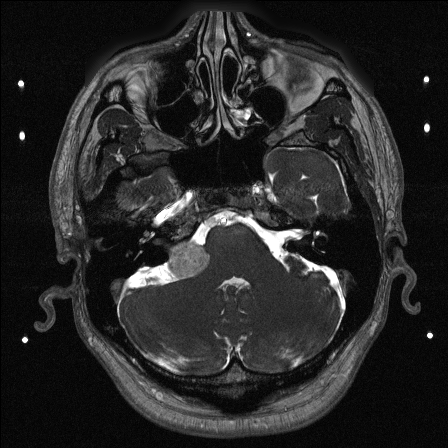
Stereotactic planning MRI (1.5 T), axial, 40-year-old male patient. Standard radiological display.
Slice 13 of 80, CISS (1.5 mm spacing, numbered from below).
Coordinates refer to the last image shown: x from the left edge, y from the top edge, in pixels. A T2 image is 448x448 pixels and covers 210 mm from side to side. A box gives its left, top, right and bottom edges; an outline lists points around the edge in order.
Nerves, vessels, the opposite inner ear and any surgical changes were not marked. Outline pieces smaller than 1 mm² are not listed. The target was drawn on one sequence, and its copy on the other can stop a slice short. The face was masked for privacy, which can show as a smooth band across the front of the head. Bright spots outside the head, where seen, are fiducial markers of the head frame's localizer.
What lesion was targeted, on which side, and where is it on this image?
There is a right-sided vestibular schwannoma (acoustic neuroma), outline (208, 266), (202, 272), (194, 277), (179, 278), (169, 270), (168, 254), (164, 245), (167, 244), (174, 245), (187, 241), (196, 242), (208, 254), (209, 259). It measures 23 x 19 mm on this slice (longest diameter and the width at right angles to it). Compared with the bright fluid it appears gray.
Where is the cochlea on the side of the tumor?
Cochlea on the right, box [144, 231, 155, 241].
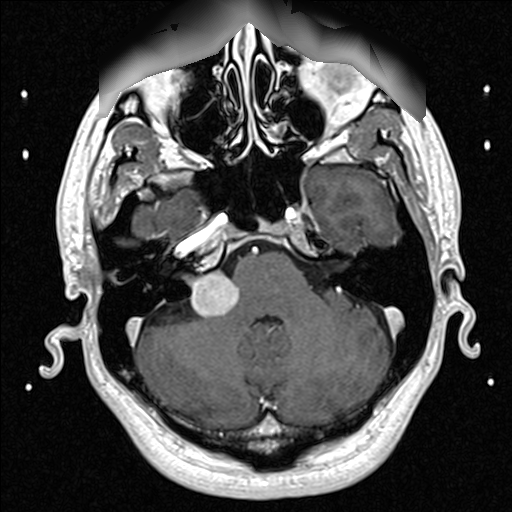
T1-weighted with contrast image at about the same level (slice 39 of 120).
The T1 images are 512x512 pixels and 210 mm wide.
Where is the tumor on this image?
Schwannoma, outline (184, 276), (191, 276), (197, 279), (216, 272), (222, 273), (237, 287), (239, 293), (238, 302), (226, 313), (219, 316), (203, 317), (192, 305), (192, 287). It measures 24 x 19 mm on this slice (longest diameter and the width at right angles to it). The lesion enhances fairly homogeneously.
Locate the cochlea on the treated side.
Cochlea on the right, box [164, 263, 177, 273].
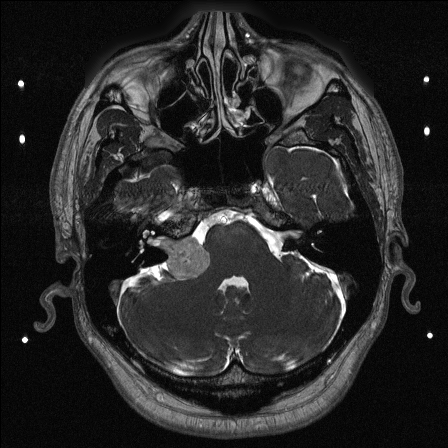
Slice 14 of 80, CISS.
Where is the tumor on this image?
Schwannoma, outline (209, 265), (204, 273), (196, 278), (178, 279), (169, 271), (167, 266), (168, 255), (159, 246), (164, 241), (175, 242), (192, 237), (196, 239), (209, 255). It measures 25 x 21 mm on this slice (longest diameter and the width at right angles to it).
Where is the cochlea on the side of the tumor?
Cochlea on the right, box [142, 230, 155, 239].
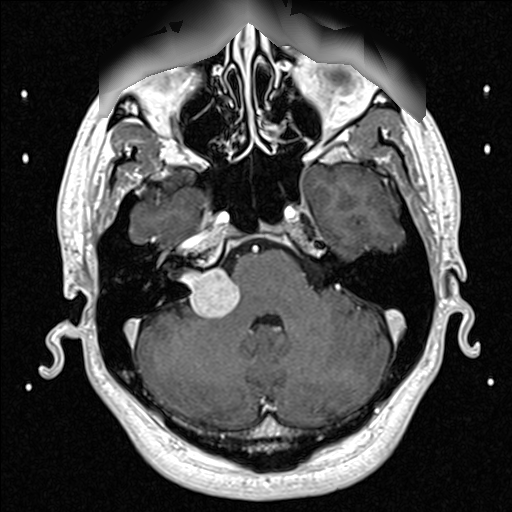
T1-weighted with contrast image at about the same level (slice 40 of 120).
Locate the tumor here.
Schwannoma, outline (239, 302), (233, 310), (224, 316), (212, 318), (201, 316), (195, 312), (192, 307), (191, 290), (187, 284), (179, 281), (180, 278), (191, 271), (201, 273), (220, 268), (225, 271), (239, 290). It measures 26 x 21 mm on this slice (longest diameter and the width at right angles to it). The lesion enhances fairly homogeneously.
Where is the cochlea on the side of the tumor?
Cochlea on the right, box [163, 261, 177, 271].
Largest axial size 26 x 21 mm, craniocaudal extent 16 mm, volume 3.2 cm³ (from the T1 outlines on all slices).
The shortest distance from the tumor to the cochlea, over all slices, is 4.1 mm.